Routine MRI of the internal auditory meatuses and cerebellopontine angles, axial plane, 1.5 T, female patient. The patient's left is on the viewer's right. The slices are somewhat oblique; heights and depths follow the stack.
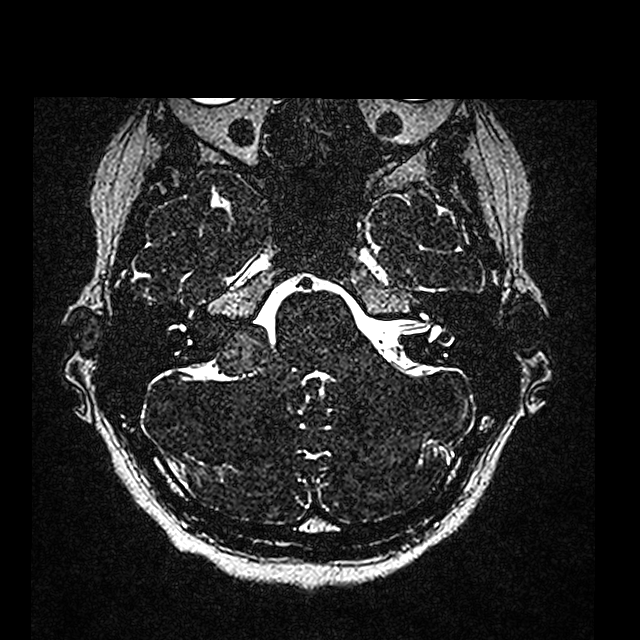
Heavily T2-weighted image, slice 38/72 from the bottom; slice spacing 0.6 mm.
Findings:
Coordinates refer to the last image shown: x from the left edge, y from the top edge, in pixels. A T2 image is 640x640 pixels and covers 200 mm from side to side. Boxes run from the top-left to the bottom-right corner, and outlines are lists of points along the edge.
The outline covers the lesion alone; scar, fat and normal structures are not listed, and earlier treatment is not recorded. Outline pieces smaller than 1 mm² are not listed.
On the patient's right side there is a vestibular schwannoma: box {"x1": 206, "y1": 320, "x2": 274, "y2": 376}. It measures 23 x 18 mm on this slice (longest diameter and the width at right angles to it). Its signal is lower than that of CSF on this sequence.
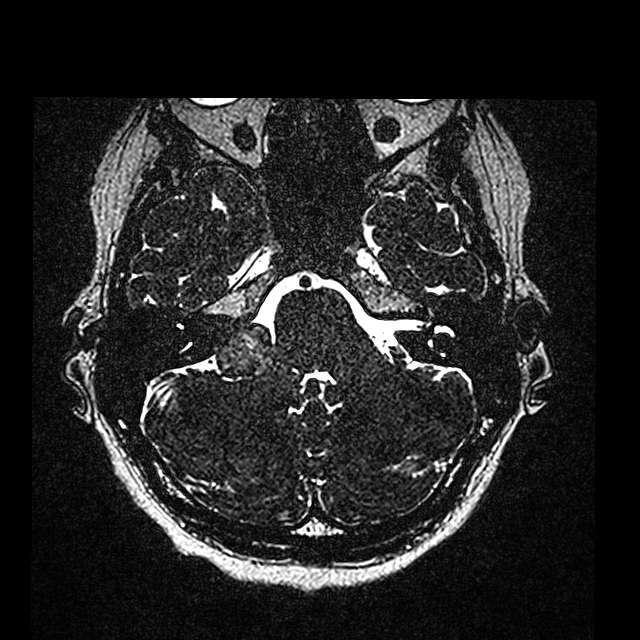
Slice 40 of 72, 1.2 mm higher.
Tumor: box {"x1": 213, "y1": 324, "x2": 274, "y2": 379}. It measures 22 x 20 mm on this slice (longest diameter and the width at right angles to it).
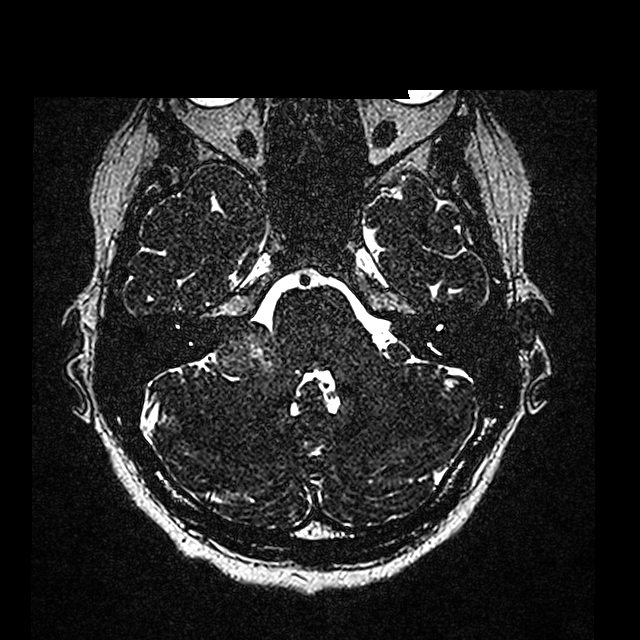
Slice 42 of 72, 1.2 mm higher.
Tumor: box {"x1": 217, "y1": 321, "x2": 281, "y2": 376}. It measures 20 x 19 mm on this slice (longest diameter and the width at right angles to it).
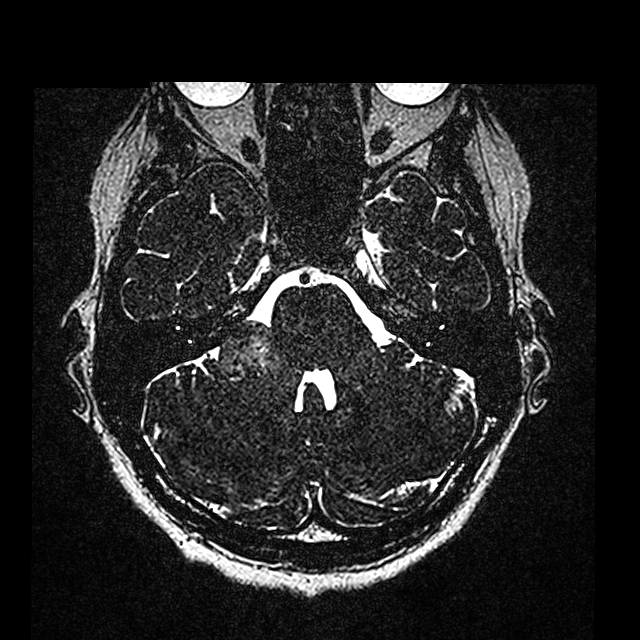
Slice 44 of 72, 1.2 mm higher.
Tumor: box {"x1": 219, "y1": 321, "x2": 280, "y2": 381}. It measures 21 x 20 mm on this slice (longest diameter and the width at right angles to it). Its signal is lower than that of CSF on this sequence.
Summary:
These levels pass through the middle part of a right vestibular schwannoma that spans 17 mm from bottom to top.